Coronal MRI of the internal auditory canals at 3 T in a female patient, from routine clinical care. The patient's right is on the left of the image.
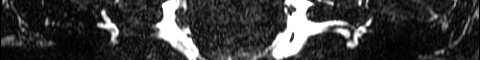
Slice 21 of 50, heavily T2-weighted (0.4 mm spacing, numbered from anterior to posterior).
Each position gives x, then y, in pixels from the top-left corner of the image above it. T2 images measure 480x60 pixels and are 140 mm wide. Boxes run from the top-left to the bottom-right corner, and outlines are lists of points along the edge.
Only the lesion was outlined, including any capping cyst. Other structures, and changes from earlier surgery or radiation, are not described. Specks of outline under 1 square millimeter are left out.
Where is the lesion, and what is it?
Right vestibular schwannoma: box left=120, top=16, right=154, bottom=37. Longest in-plane diameter 10 mm, perpendicular width 6.9 mm. Compared with the bright fluid it appears gray.
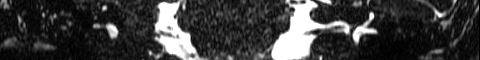
Slice 24 of 50.
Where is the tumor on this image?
Schwannoma, box left=123, top=16, right=155, bottom=37. Longest in-plane diameter 10 mm, perpendicular width 7 mm.
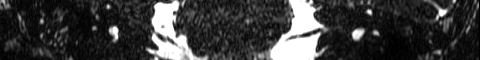
Slice 27 of 50.
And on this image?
Schwannoma, box left=126, top=16, right=153, bottom=37. Longest in-plane diameter 9 mm, perpendicular width 5.4 mm.
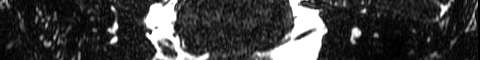
Slice 30 of 50.
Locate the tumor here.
Schwannoma, box left=130, top=16, right=150, bottom=34. Longest in-plane diameter 7.2 mm, perpendicular width 4.4 mm.
These levels pass through the back part of the tumor, which measures 8 mm from front to back in all.